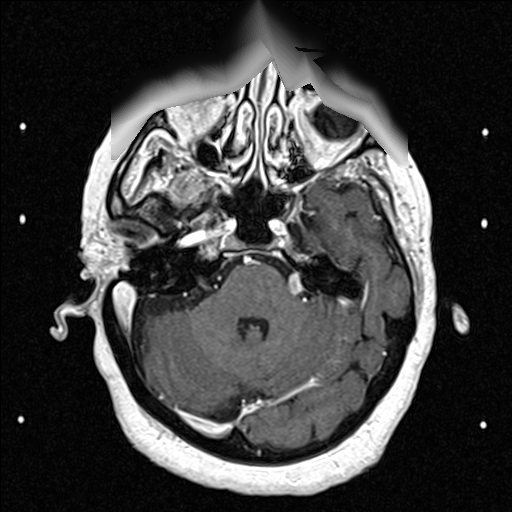
Stereotactic planning MRI (1.5 T), axial, 78-year-old woman. Standard radiological display.
Post-gadolinium T1-weighted image, slice 40/120 from the bottom; slice spacing 1.5 mm.
FINDINGS:
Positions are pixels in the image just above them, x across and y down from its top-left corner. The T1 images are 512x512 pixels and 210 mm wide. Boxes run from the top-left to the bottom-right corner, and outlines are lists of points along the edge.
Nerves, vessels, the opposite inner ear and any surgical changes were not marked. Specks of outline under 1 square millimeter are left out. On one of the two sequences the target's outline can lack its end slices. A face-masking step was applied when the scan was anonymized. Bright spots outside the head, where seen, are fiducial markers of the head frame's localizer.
Vestibular schwannoma (acoustic neuroma) on the left, outline [295, 296], [290, 293], [288, 289], [290, 277], [295, 272], [299, 274], [301, 282], [304, 289], [303, 290]. On this slice it is 10 mm along its longest axis and 6.5 mm across. The lesion enhances fairly homogeneously.
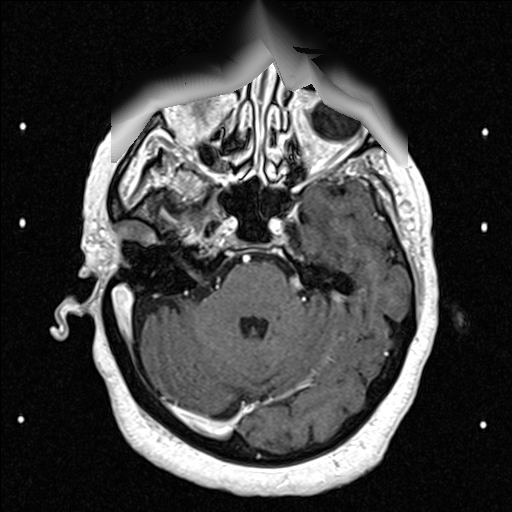
Next slice up, post-gadolinium T1-weighted (41 of 120).
The tumor on this image: box left=290, top=276, right=302, bottom=290. On this slice it is 5.9 mm along its longest axis and 4.7 mm across. It enhances and is brighter than brain. The tumor's outline ends on this slice.
Summary:
These levels pass through the upper part of a left vestibular schwannoma (acoustic neuroma) that spans 9 mm from bottom to top.